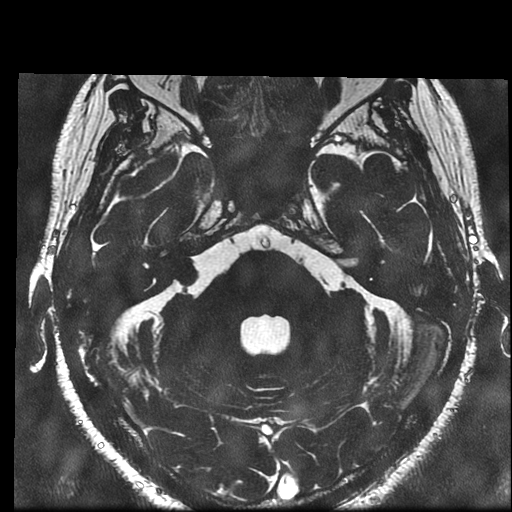
Routine MRI of the internal auditory meatuses and cerebellopontine angles, axial plane, 1.5 T, male patient. The patient's left is on the viewer's right. The plane is angled, so extents across slices are measured along the stack.
Slice 31 of 56, heavily T2-weighted 3D FIESTA (0.5 mm spacing, numbered from below).
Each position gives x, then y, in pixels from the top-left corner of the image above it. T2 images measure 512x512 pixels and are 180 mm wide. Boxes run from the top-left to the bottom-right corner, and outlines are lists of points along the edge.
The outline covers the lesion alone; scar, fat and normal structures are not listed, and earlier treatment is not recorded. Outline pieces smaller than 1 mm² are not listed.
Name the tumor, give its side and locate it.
There is a right-sided vestibular schwannoma (acoustic neuroma), box {"left": 161, "top": 256, "right": 198, "bottom": 287}. Longest in-plane diameter 14 mm, perpendicular width 9.8 mm. Compared with the bright fluid it appears gray.
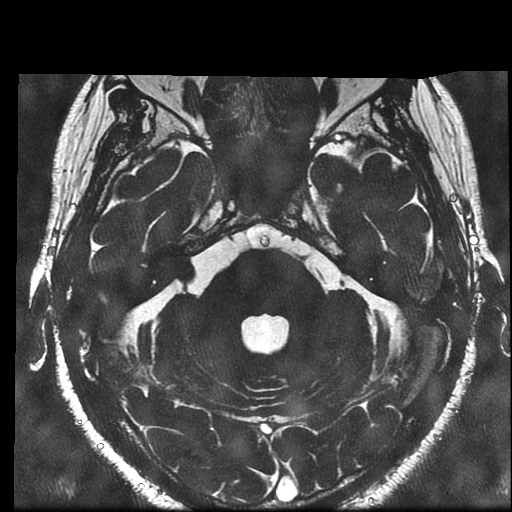
Slice 33 of 56, 1 mm higher.
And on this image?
Tumor: box {"left": 173, "top": 257, "right": 195, "bottom": 282}. Longest in-plane diameter 9.5 mm, perpendicular width 7.8 mm. Compared with the bright fluid it appears gray.
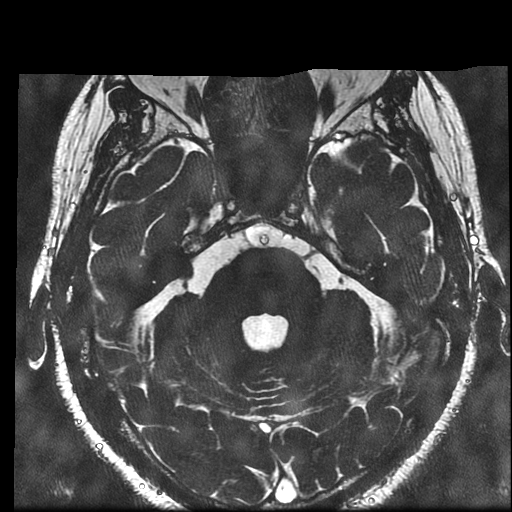
Slice 35 of 56, 1 mm higher.
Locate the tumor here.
Tumor: box {"left": 177, "top": 262, "right": 192, "bottom": 278}. Longest in-plane diameter 6.1 mm, perpendicular width 5.6 mm.
These levels pass through the upper part of the tumor, which is 8 mm tall in all.